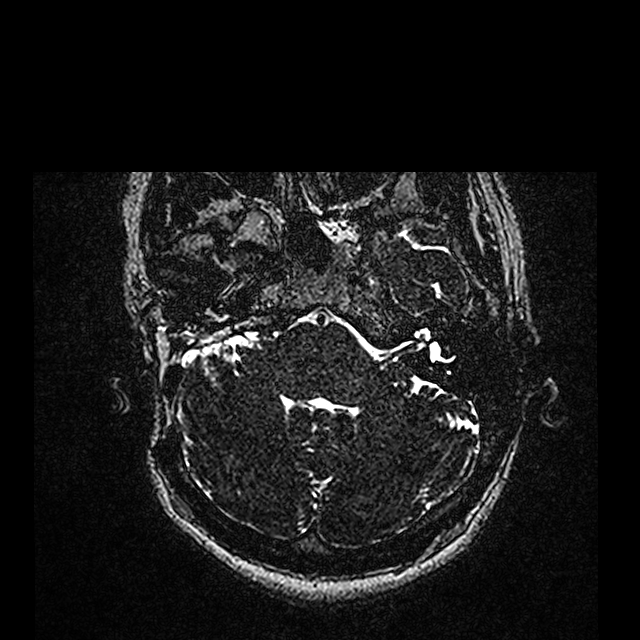
Axial 1.5 T MRI through the temporal bones and posterior fossa of a woman; standard radiological display.
T2-weighted 3D SPACE image, slice 36/72 from the bottom; slice spacing 0.6 mm.
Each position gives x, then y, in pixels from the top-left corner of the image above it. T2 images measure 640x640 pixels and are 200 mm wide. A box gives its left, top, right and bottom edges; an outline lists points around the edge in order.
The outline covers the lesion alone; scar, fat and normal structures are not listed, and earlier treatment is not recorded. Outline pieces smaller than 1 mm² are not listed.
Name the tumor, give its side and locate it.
Right vestibular schwannoma: box {"left": 260, "top": 327, "right": 272, "bottom": 337}. On this slice it is 4 mm along its longest axis and 3.7 mm across.
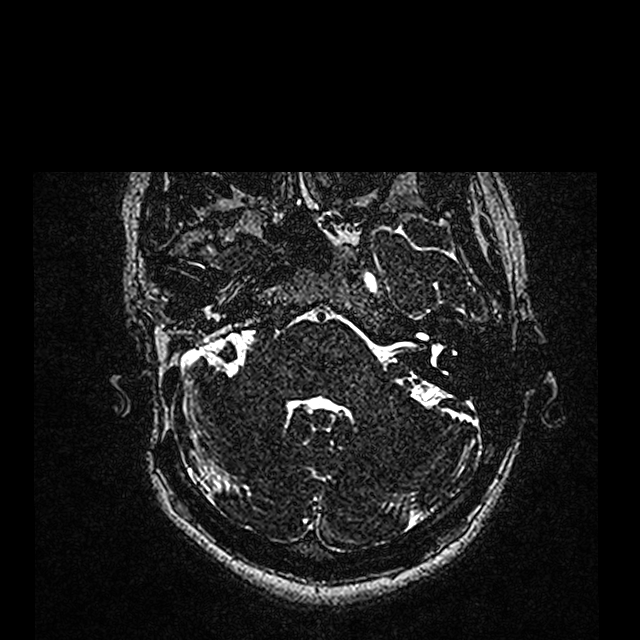
Slice 38 of 72, 1.2 mm higher.
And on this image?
Tumor: box {"left": 256, "top": 327, "right": 272, "bottom": 341}. On this slice it is 5.8 mm along its longest axis and 4.9 mm across.
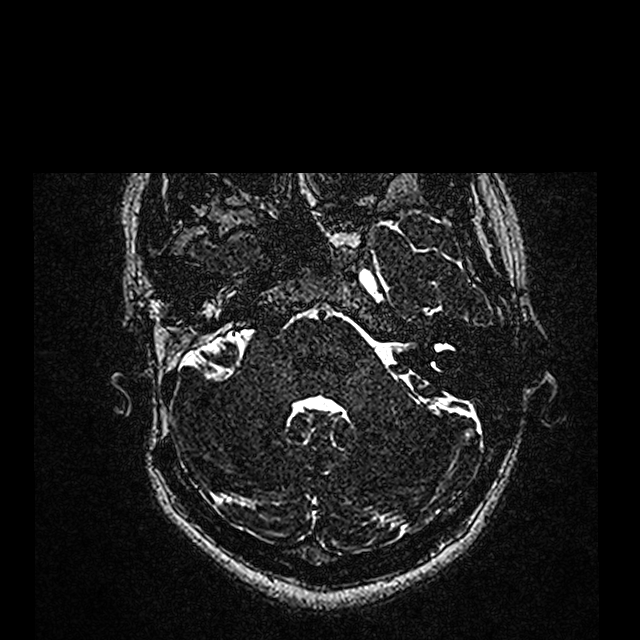
Slice 40 of 72, 1.2 mm higher.
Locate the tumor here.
Tumor: box {"left": 257, "top": 326, "right": 281, "bottom": 340}. On this slice it is 7.6 mm along its longest axis and 4.6 mm across.
These levels pass through the lower part of the tumor, which is 9 mm tall in all.